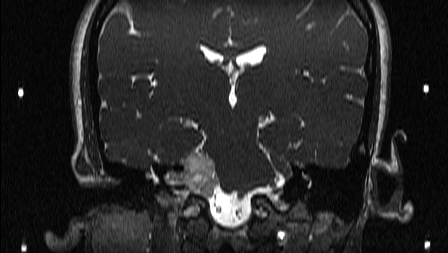
34-year-old female patient. Coronal views rebuilt from the axial 3D planning MRI (1.5 T), patient's right on the left.
Heavily T2-weighted 3D CISS, coronal plane 1 of 3, front to back.
FINDINGS:
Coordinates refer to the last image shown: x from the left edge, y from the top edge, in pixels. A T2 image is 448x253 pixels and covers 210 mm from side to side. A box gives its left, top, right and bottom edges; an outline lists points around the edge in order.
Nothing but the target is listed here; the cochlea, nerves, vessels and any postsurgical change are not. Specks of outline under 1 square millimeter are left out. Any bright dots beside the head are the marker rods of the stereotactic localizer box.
On the patient's right side there is an acoustic neuroma (vestibular schwannoma): box (x1=170 y1=153 x2=220 y2=198). Transverse 23 mm, craniocaudal 21 mm in this plane. Its signal is lower than that of CSF on this sequence.
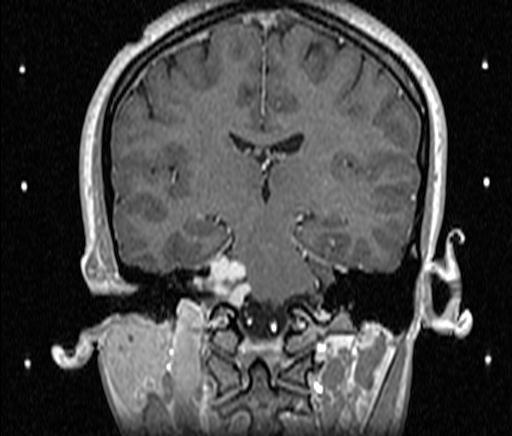
T1-weighted with contrast, same coronal plane.
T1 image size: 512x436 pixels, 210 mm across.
Schwannoma, box (x1=194 y1=255 x2=251 y2=307). Transverse 23 mm, craniocaudal 21 mm in this plane. The enhancement is patchy, and part of the lesion stays darker.
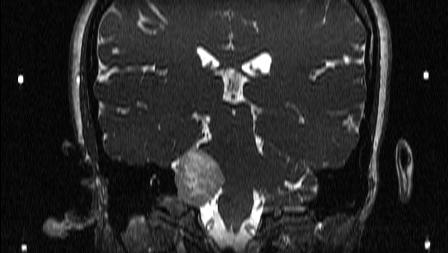
Heavily T2-weighted 3D CISS, coronal plane 2 of 3, front to back.
Schwannoma, box (x1=175 y1=149 x2=225 y2=207). Transverse 23 mm, craniocaudal 27 mm in this plane.
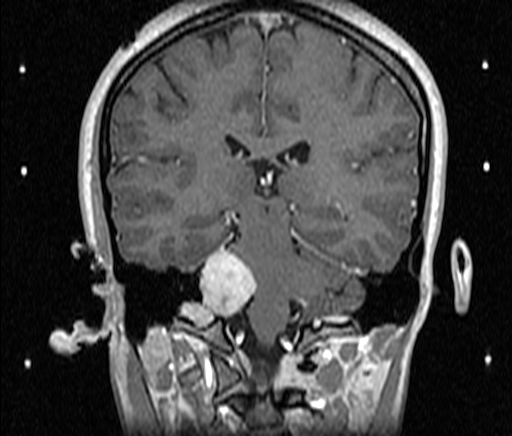
T1-weighted with contrast, same coronal plane.
Schwannoma, box (x1=200 y1=251 x2=257 y2=317). Transverse 23 mm, craniocaudal 27 mm in this plane. The lesion enhances fairly homogeneously.
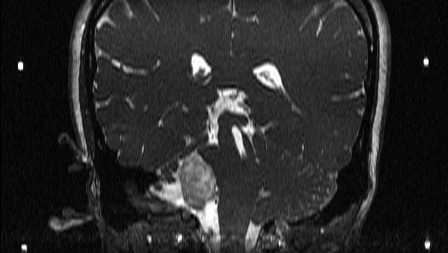
Heavily T2-weighted 3D CISS, coronal plane 3 of 3, front to back.
Schwannoma, box (x1=179 y1=155 x2=216 y2=207). Transverse 17 mm, craniocaudal 24 mm in this plane. It is darker than the cerebrospinal fluid.
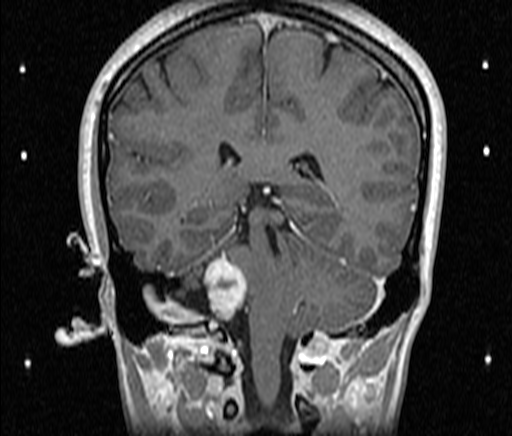
T1-weighted with contrast, same coronal plane.
Schwannoma, box (x1=205 y1=258 x2=247 y2=317). Transverse 17 mm, craniocaudal 24 mm in this plane. It is bright after contrast.
IMPRESSION:
From the outlines on all axial T1 slices, the tumor spans 26 mm from side to side, 25 mm from front to back and 28 mm from bottom to top; its volume is 6.6 cm³.